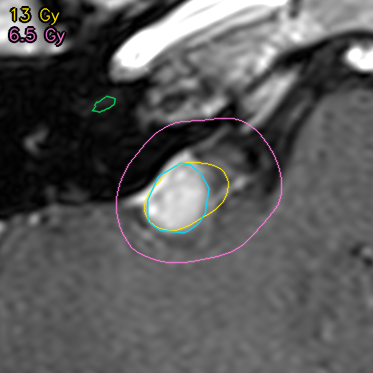
Radiosurgery plan review: outlines and dose lines on magnified axial MRI, field 51 mm wide, radiological orientation. 45-year-old woman.
T1-weighted with contrast, lower part of the target.
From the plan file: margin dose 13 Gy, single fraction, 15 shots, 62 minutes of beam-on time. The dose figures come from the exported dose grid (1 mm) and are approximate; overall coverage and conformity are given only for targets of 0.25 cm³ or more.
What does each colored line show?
Cyan: the target, a right acoustic neuroma (vestibular schwannoma). Yellow: the 13 Gy prescription isodose line. Pink: the 6.5 Gy line, half the prescription. The green line outlines the right cochlea. On this slice about 94% of the target is inside the prescription isodose. The cochlea lies outside the 6.5 Gy line on this slice.
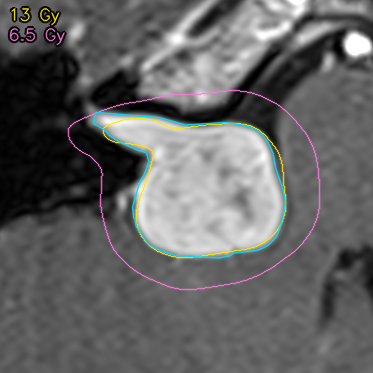
Level of the largest cross-section, T1-weighted with contrast.
On this slice about 94% of the target is inside the prescription isodose.
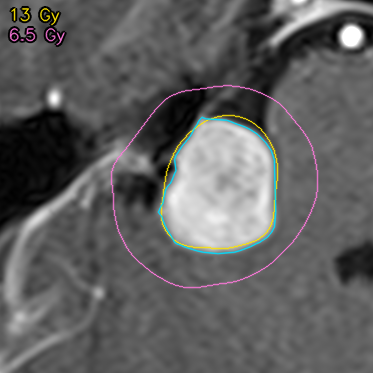
T1-weighted with contrast, upper part of the target.
On this slice about 96% of the target is inside the prescription isodose.
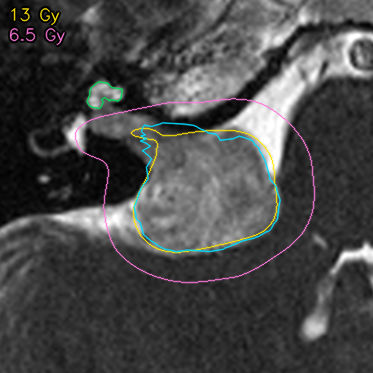
Cochlear level, heavily T2-weighted 3D CISS.
On this slice about 93% of the target is inside the prescription isodose. The cochlea lies outside the 6.5 Gy line on this slice.
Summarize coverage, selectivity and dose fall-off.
The 13 Gy line is the 50% isodose (maximum about 26 Gy). It encloses 3.8 cm³ and covers about 94% of the 3.8 cm³ target, with selectivity near 0.93, a Paddick index near 0.88 and a gradient index near 2.7.
Whole-cochlea dose: mean ~2.5 Gy, maximum ~4.6 Gy.